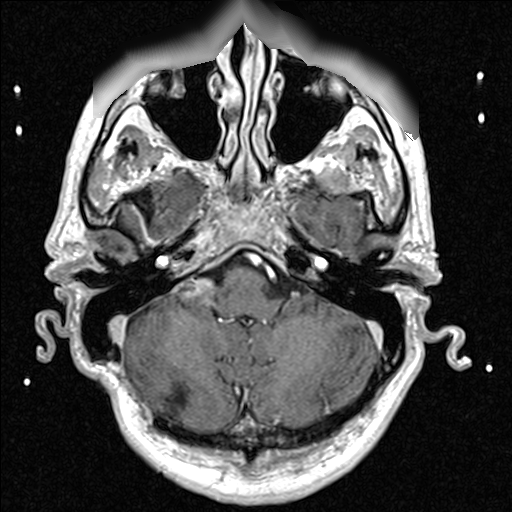
74-year-old male patient. Axial 1.5 T MRI through the skull base and posterior fossa, done to plan Gamma Knife treatment; right side of the patient on the left.
Contrast-enhanced T1-weighted 3D gradient-echo, slice 31 of 120 (counted upward, 1.5 mm apart).
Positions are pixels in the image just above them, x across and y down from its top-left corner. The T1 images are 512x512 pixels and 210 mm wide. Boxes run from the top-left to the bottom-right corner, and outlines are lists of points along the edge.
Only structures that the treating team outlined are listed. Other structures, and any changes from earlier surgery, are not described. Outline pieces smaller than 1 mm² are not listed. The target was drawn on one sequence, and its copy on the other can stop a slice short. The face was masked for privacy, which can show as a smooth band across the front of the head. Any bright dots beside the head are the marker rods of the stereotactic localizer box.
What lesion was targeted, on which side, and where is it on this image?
Vestibular schwannoma on the right, box {"left": 179, "top": 279, "right": 215, "bottom": 300}. Longest in-plane diameter 15 mm, perpendicular width 8.5 mm. It is bright after contrast.
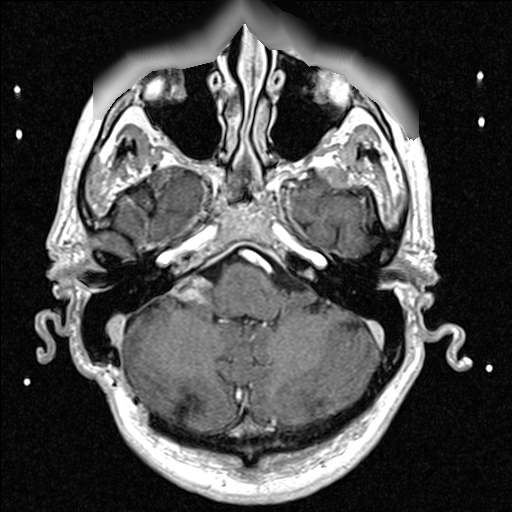
Slice 32 of 120, contrast-enhanced T1-weighted 3D gradient-echo.
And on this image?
Tumor: box {"left": 171, "top": 276, "right": 210, "bottom": 301}. Longest in-plane diameter 16 mm, perpendicular width 11 mm. The enhancement is patchy, and part of the lesion stays darker.
These levels pass through the lower part of a right vestibular schwannoma that spans 20 mm from bottom to top.